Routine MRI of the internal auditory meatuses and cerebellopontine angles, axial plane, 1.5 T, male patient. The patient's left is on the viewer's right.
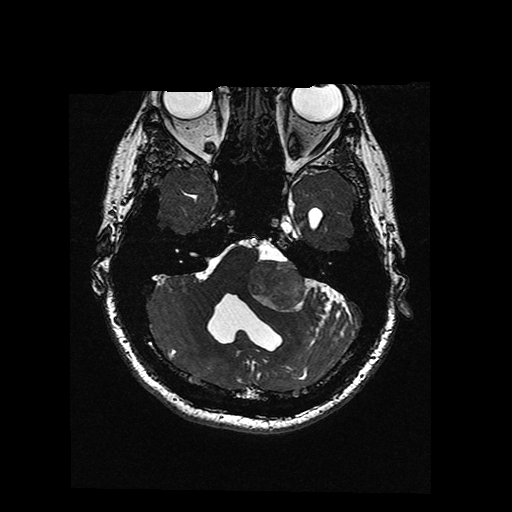
Slice 68 of 144, FIESTA (0.4 mm spacing, numbered from below).
Findings:
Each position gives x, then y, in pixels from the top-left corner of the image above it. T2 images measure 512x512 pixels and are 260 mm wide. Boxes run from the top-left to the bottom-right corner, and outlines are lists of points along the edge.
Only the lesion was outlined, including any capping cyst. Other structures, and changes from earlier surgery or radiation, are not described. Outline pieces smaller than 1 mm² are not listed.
Vestibular schwannoma on the left, box (x1=248 y1=259 x2=305 y2=313). On this slice it is 31 mm along its longest axis and 27 mm across. Compared with the bright fluid it appears gray.
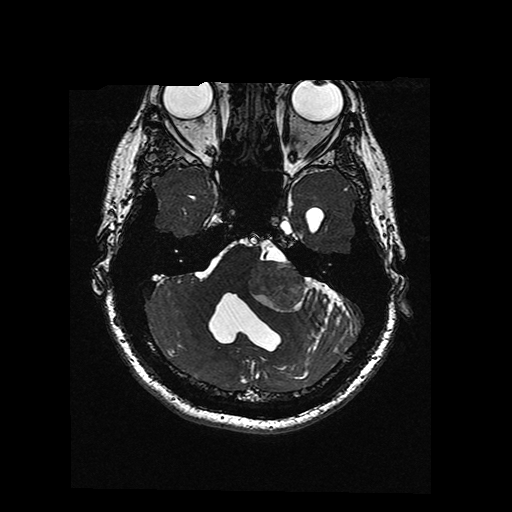
1.2 mm higher: slice 71/144.
Tumor: box (x1=248 y1=261 x2=306 y2=313). On this slice it is 31 mm along its longest axis and 27 mm across.
IMPRESSION:
These levels pass through the middle part of a left vestibular schwannoma that spans 32 mm from bottom to top.